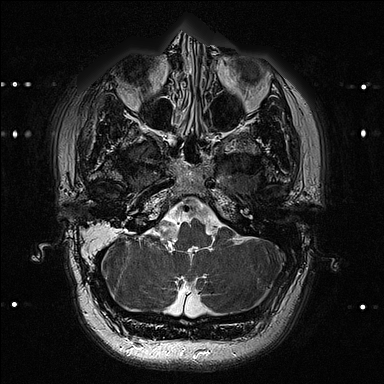
43-year-old female patient. Axial 1.5 T MRI through the skull base and posterior fossa, done to plan Gamma Knife treatment; right side of the patient on the left.
Thin-slice T2-weighted TSE image, slice 19/40 from the bottom; slice spacing 1.5 mm.
Findings:
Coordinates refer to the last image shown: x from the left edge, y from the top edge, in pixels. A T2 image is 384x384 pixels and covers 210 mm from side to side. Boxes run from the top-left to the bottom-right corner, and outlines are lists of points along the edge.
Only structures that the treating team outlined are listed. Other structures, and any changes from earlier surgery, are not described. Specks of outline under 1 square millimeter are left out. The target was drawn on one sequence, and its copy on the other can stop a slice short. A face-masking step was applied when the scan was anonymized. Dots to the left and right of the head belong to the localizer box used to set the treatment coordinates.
Vestibular schwannoma on the right, 2 parts, box {"left": 153, "top": 220, "right": 179, "bottom": 240}; box {"left": 136, "top": 216, "right": 146, "bottom": 224}.
Summary:
This level passes through the lower part of the tumor, which is 24 mm tall in all.